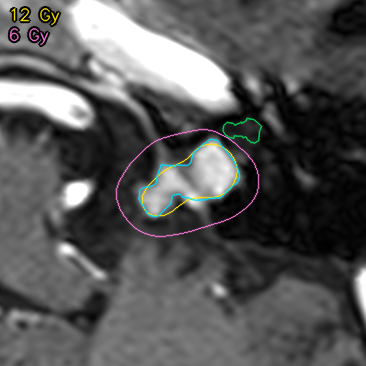
Close-up axial MR images (50 mm field) with the lines of a single-session Gamma Knife plan; 52-year-old male patient, patient's left on the viewer's right.
Post-gadolinium T1-weighted, lower part of the target.
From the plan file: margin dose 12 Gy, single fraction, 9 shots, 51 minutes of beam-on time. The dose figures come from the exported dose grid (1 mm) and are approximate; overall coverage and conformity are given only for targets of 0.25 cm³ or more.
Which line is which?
Cyan: the target, a left acoustic neuroma (vestibular schwannoma). Yellow: the 12 Gy prescription isodose line. Pink: the 6 Gy line, half the prescription. The green line outlines the left cochlea. On this slice about 94% of the target is inside the prescription isodose. On this slice the 6 Gy line does not reach the cochlea.
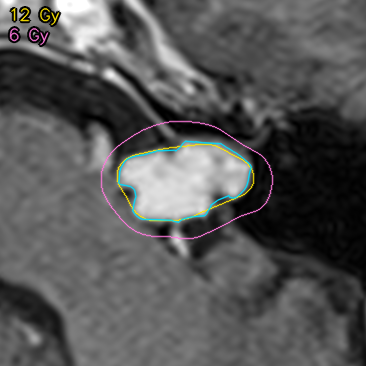
Level of the largest cross-section, post-gadolinium T1-weighted.
On this slice about 98% of the target is inside the prescription isodose.
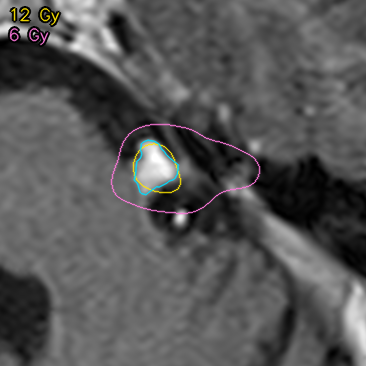
Post-gadolinium T1-weighted, upper part of the target.
On this slice about 93% of the target is inside the prescription isodose.
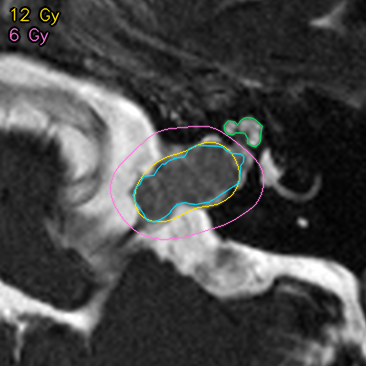
High-resolution T2-weighted (CISS), level of the cochlea.
On this slice about 98% of the target is inside the prescription isodose. On this slice the 6 Gy line does not reach the cochlea.
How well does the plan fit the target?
The 12 Gy line is the 51% isodose (maximum about 24 Gy). It encloses 1.1 cm³ and covers about 94% of the 1.0 cm³ target, with selectivity near 0.87, a Paddick index near 0.82 and a gradient index near 2.7.
Whole-cochlea dose: mean ~2.7 Gy, maximum ~5.3 Gy.